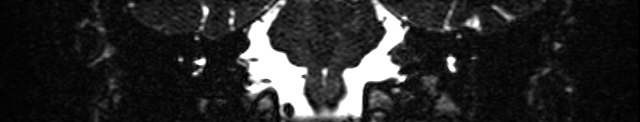
Routine MRI of the internal auditory meatuses and cerebellopontine angles, coronal plane, 1.5 T, male patient. The patient's left is on the viewer's right. These are multiplanar reformats.
Slice 50 of 88, thin-slice T2-weighted (0.6 mm spacing, numbered from anterior to posterior).
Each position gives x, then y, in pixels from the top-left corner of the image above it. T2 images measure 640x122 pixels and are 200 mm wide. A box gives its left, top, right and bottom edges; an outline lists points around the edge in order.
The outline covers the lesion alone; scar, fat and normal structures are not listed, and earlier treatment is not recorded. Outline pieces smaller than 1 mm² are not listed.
Left acoustic neuroma (vestibular schwannoma): box {"x1": 391, "y1": 44, "x2": 425, "y2": 66}. It measures 11 x 7.7 mm on this slice (longest diameter and the width at right angles to it). It is darker than the cerebrospinal fluid.
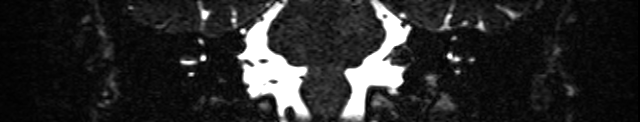
Slice 52 of 88.
Schwannoma, box {"x1": 391, "y1": 44, "x2": 419, "y2": 66}. It measures 9.4 x 7.9 mm on this slice (longest diameter and the width at right angles to it). It is darker than the cerebrospinal fluid.
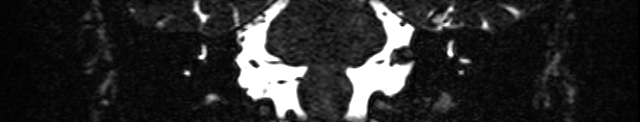
Slice 54 of 88.
Schwannoma, box {"x1": 392, "y1": 48, "x2": 413, "y2": 63}. It measures 7.2 x 6.1 mm on this slice (longest diameter and the width at right angles to it).
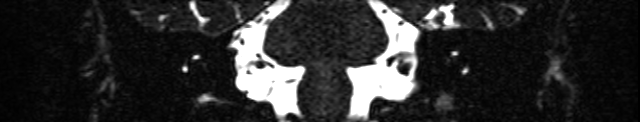
Slice 56 of 88.
Schwannoma, box {"x1": 395, "y1": 54, "x2": 405, "y2": 59}. It measures 3.2 x 1.8 mm on this slice (longest diameter and the width at right angles to it). This slice clips the back edge of the tumor.
These levels pass through the back part of a left acoustic neuroma (vestibular schwannoma) that spans 9 mm from front to back.